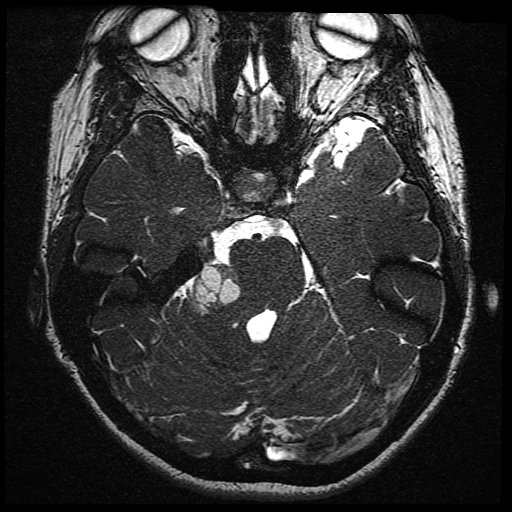
Axial 1.5 T MRI through the temporal bones and posterior fossa of a woman; standard radiological display.
Slice 74 of 96, high-resolution T2-weighted (FIESTA) (0.4 mm spacing, numbered from below).
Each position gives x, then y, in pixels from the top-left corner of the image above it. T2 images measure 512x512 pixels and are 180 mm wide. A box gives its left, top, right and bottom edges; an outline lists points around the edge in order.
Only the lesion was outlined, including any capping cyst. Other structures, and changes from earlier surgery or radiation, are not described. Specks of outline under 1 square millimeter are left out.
Vestibular schwannoma (acoustic neuroma) on the right, box (x1=192 y1=266 x2=241 y2=314). On this slice it is 20 mm along its longest axis and 17 mm across. Its signal is lower than that of CSF on this sequence.
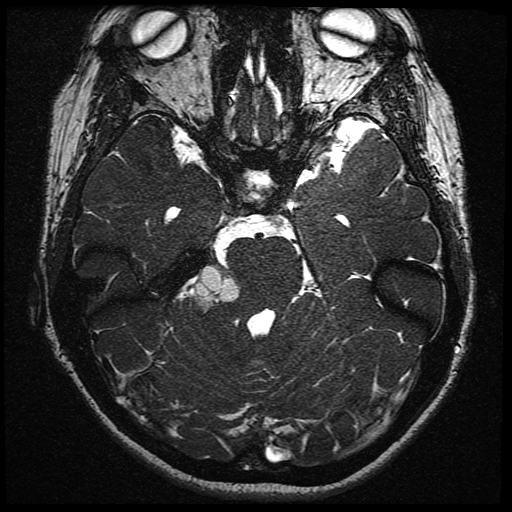
1.2 mm higher: slice 77/96.
Tumor: box (x1=190 y1=265 x2=239 y2=311). On this slice it is 18 mm along its longest axis and 16 mm across. It is darker than the cerebrospinal fluid.
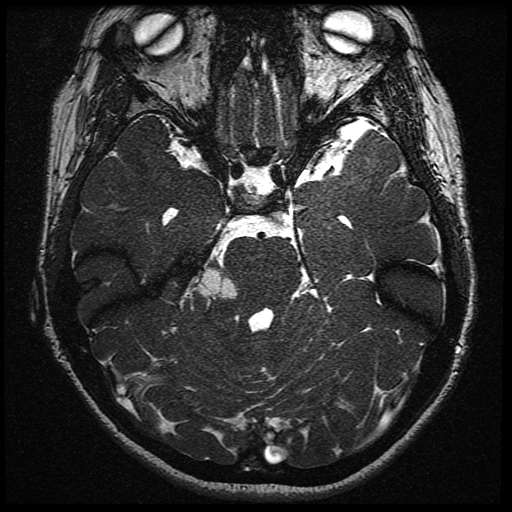
1.2 mm higher: slice 80/96.
Tumor: box (x1=196 y1=266 x2=238 y2=308). On this slice it is 16 mm along its longest axis and 14 mm across.
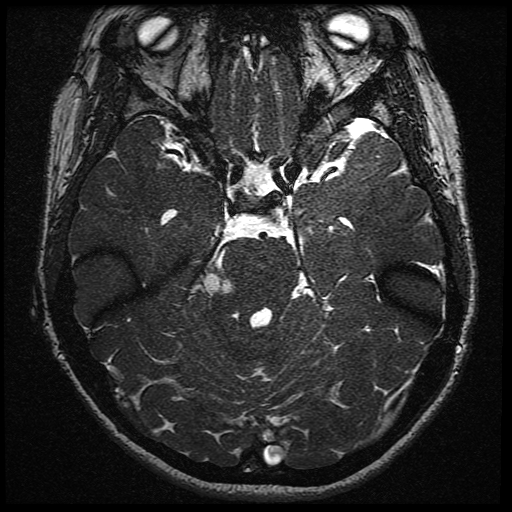
1.2 mm higher: slice 83/96.
Tumor: box (x1=204 y1=271 x2=236 y2=296). On this slice it is 12 mm along its longest axis and 9.7 mm across.
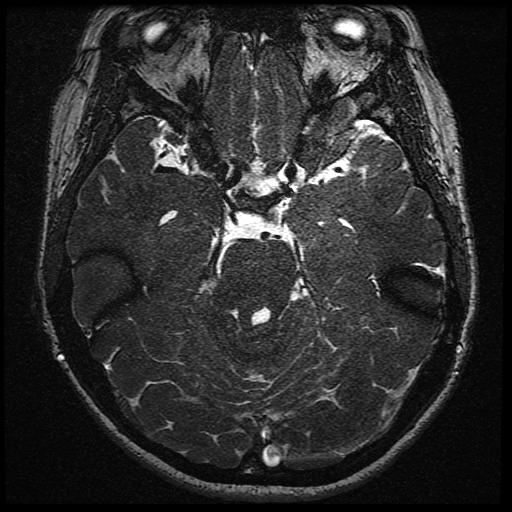
1.2 mm higher: slice 86/96.
Tumor: box (x1=208 y1=279 x2=218 y2=292). On this slice it is 5.2 mm along its longest axis and 4.6 mm across.
These levels pass through the upper part of the tumor, which is 33 mm tall in all.